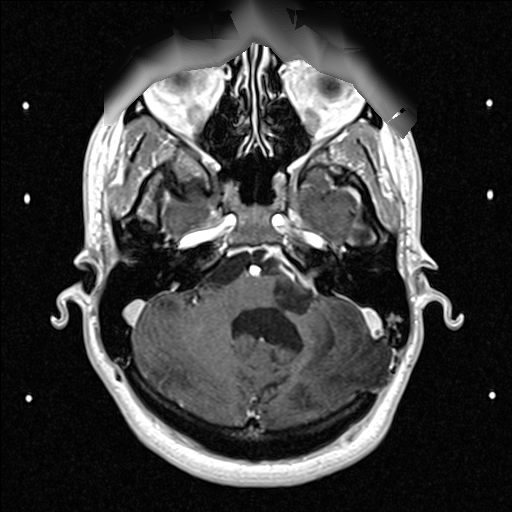
28-year-old female patient. Axial 1.5 T MRI through the skull base and posterior fossa, done to plan Gamma Knife treatment; right side of the patient on the left.
Slice 33 of 120, contrast-enhanced T1-weighted 3D gradient-echo (1.5 mm spacing, numbered from below).
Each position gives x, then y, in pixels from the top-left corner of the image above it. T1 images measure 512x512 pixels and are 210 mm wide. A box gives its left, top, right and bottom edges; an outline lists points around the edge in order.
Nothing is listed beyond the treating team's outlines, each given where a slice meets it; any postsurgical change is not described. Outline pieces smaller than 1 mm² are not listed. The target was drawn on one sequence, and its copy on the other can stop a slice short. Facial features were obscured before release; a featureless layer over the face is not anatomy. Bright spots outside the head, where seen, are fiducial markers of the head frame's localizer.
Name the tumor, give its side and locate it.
There is a left-sided vestibular schwannoma, box x1=299, y1=278, x2=313, y2=288. It measures 6.5 x 3.6 mm on this slice (longest diameter and the width at right angles to it). It is bright after contrast. The tumor's outline begins on this slice and continues upward.
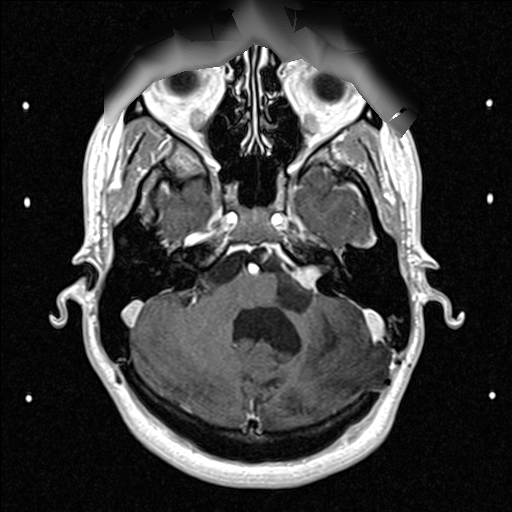
Next slice up, contrast-enhanced T1-weighted 3D gradient-echo (34 of 120).
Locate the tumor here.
Tumor: box x1=295, y1=266, x2=320, y2=289. It measures 10 x 9.4 mm on this slice (longest diameter and the width at right angles to it). The lesion enhances fairly homogeneously.
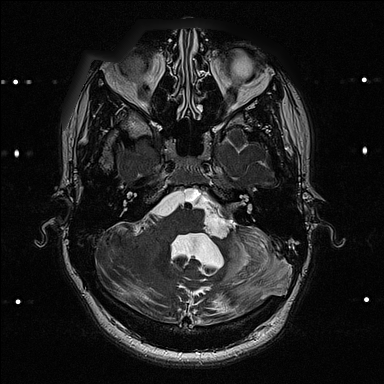
Nearly the same level, T2-weighted 3D turbo spin-echo, slice 17/40.
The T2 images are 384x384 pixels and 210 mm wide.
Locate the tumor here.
Tumor: box x1=219, y1=206, x2=235, y2=219. It measures 9 x 7.4 mm on this slice (longest diameter and the width at right angles to it). Its signal is lower than that of CSF on this sequence.
These levels pass through the lower part of the tumor, which is 10 mm tall in all.